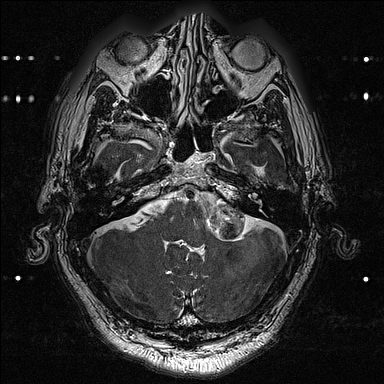
MRI through the posterior fossa, axial plane, 1.5 T. 84-year-old man; planning study for stereotactic radiosurgery. Anterior is up and the patient's left is on the viewer's right.
Slice 18 of 40, high-resolution T2-weighted (1.5 mm spacing, numbered from below).
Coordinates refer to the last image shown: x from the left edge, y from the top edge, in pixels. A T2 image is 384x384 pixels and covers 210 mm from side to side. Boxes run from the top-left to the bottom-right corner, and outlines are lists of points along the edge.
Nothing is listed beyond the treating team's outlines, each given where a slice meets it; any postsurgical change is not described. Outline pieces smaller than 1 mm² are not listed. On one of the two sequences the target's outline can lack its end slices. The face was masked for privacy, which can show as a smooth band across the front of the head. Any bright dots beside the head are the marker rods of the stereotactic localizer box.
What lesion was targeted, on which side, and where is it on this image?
On the patient's left side there is a vestibular schwannoma: box x1=207, y1=201, x2=249, y2=241. Longest in-plane diameter 24 mm, perpendicular width 22 mm.
This level passes through the lower part of the tumor, which is 30 mm tall in all.